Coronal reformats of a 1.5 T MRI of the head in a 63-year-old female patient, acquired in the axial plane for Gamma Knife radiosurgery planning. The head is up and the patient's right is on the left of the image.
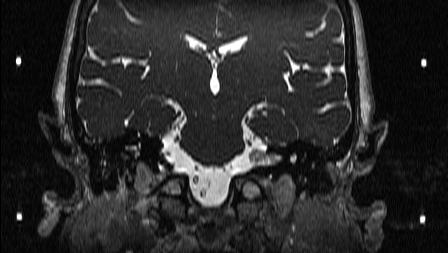
Coronal view, heavily T2-weighted 3D CISS.
FINDINGS:
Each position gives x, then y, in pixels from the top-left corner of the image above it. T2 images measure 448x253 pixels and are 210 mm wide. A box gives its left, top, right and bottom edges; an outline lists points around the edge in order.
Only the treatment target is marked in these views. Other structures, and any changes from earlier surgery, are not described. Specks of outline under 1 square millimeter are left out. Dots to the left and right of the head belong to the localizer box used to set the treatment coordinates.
On the patient's left side there is a vestibular schwannoma: box {"left": 249, "top": 149, "right": 279, "bottom": 167}. It measures 14 mm from side to side and 8.4 mm from top to bottom in this plane.
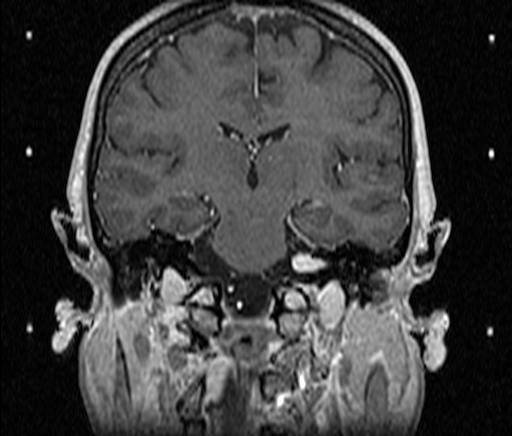
Post-gadolinium T1-weighted, same coronal plane.
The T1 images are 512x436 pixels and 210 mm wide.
Tumor: box {"left": 292, "top": 252, "right": 326, "bottom": 273}. It measures 14 mm from side to side and 8.6 mm from top to bottom in this plane. Enhancement is strong and mostly uniform.
Summary:
Overall extent on T1: 14 mm transverse, 11 mm anteroposterior, 10 mm craniocaudal. Volume 0.57 cm³.